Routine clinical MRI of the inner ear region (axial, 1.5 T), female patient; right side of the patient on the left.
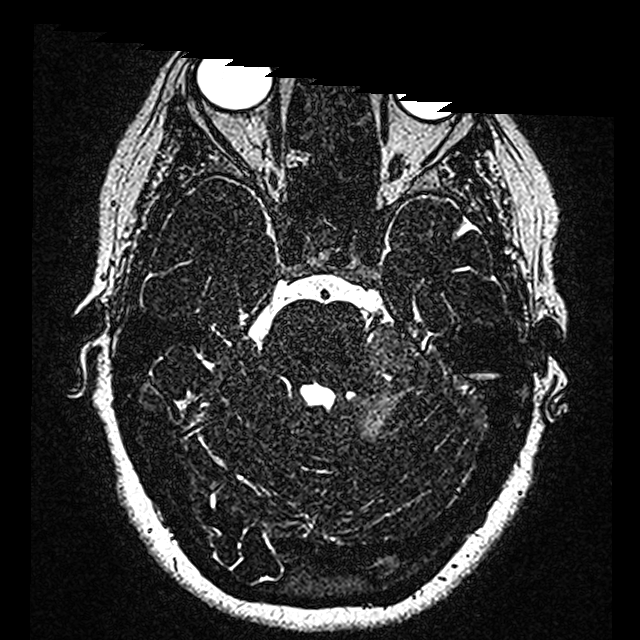
T2-weighted 3D SPACE image, slice 52/72 from the bottom; slice spacing 0.6 mm.
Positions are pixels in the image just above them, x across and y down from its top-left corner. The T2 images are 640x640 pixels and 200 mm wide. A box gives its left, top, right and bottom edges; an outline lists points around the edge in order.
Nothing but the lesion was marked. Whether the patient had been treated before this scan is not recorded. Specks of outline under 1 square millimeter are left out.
Left vestibular schwannoma: outline (372 328), (363 348), (363 357), (369 370), (378 376), (391 379), (404 378), (414 373), (421 364), (421 358), (416 353), (413 344), (389 326), (378 325). Longest in-plane diameter 19 mm, perpendicular width 15 mm. Its signal is lower than that of CSF on this sequence.
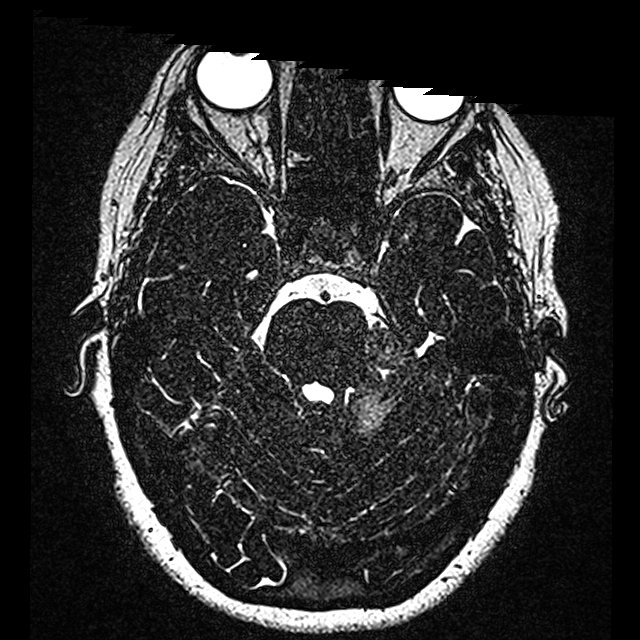
Slice 54 of 72.
Schwannoma, outline (369 330), (366 336), (367 358), (380 368), (401 368), (405 366), (409 359), (409 349), (403 339), (387 330). Longest in-plane diameter 16 mm, perpendicular width 12 mm.
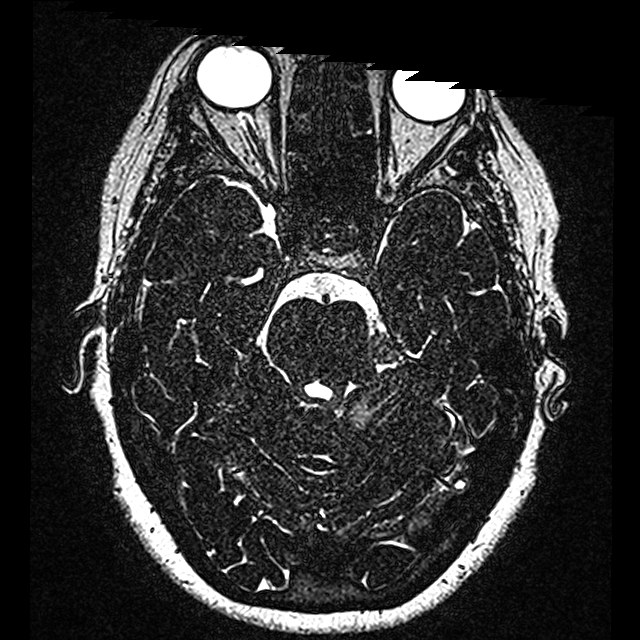
Slice 56 of 72.
Schwannoma, outline (377 332), (373 334), (372 336), (371 355), (378 365), (387 365), (397 358), (399 350), (396 344), (393 342), (393 340), (389 336), (387 336), (385 332). Longest in-plane diameter 11 mm, perpendicular width 8.8 mm. Its signal is lower than that of CSF on this sequence.
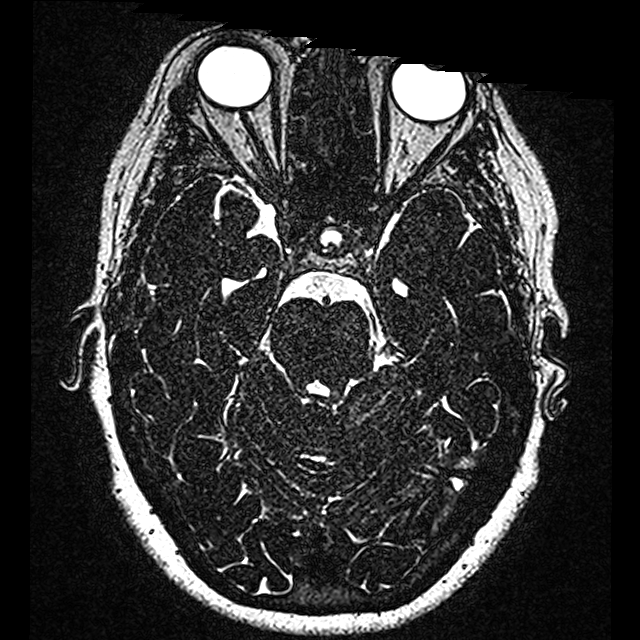
Slice 58 of 72.
Schwannoma, box {"x1": 385, "y1": 345, "x2": 394, "y2": 355}. Longest in-plane diameter 3.7 mm, perpendicular width 3.5 mm. This is the highest slice with a tumor outline.
These levels pass through the upper part of a left vestibular schwannoma that spans 19 mm from bottom to top.